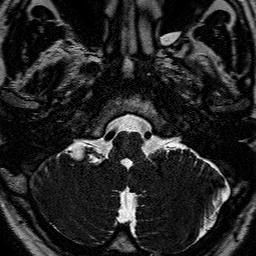
Routine clinical MRI of the inner ear region (axial, 1.5 T), man; right side of the patient on the left.
T2-weighted 3D DRIVE image, slice 3/40 from the bottom; slice spacing 0.7 mm.
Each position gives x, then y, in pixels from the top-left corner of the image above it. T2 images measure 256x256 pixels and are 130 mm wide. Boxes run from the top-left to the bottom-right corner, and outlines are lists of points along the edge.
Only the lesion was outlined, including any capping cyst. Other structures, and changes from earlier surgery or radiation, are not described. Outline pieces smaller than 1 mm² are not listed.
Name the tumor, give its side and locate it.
There is a right-sided acoustic neuroma (vestibular schwannoma), box (x1=70 y1=144 x2=85 y2=160). It measures 9.1 x 8.4 mm on this slice (longest diameter and the width at right angles to it). Its signal is lower than that of CSF on this sequence.
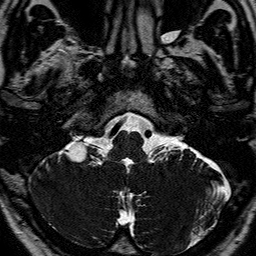
Slice 5 of 40.
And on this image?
The tumor on this image: box (x1=68 y1=143 x2=88 y2=163). It measures 12 x 11 mm on this slice (longest diameter and the width at right angles to it).
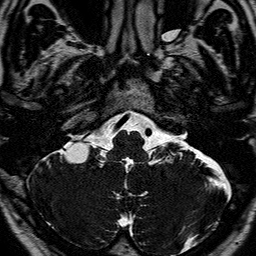
Slice 7 of 40.
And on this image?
The tumor on this image: box (x1=65 y1=142 x2=90 y2=164). It measures 15 x 12 mm on this slice (longest diameter and the width at right angles to it).
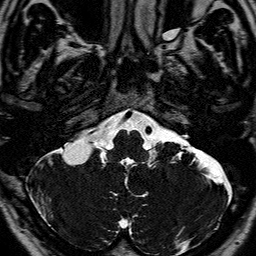
Slice 9 of 40.
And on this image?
The tumor on this image: box (x1=62 y1=136 x2=95 y2=166). It measures 18 x 13 mm on this slice (longest diameter and the width at right angles to it).
These levels pass through the lower part of a right acoustic neuroma (vestibular schwannoma) that spans 24 mm from bottom to top.